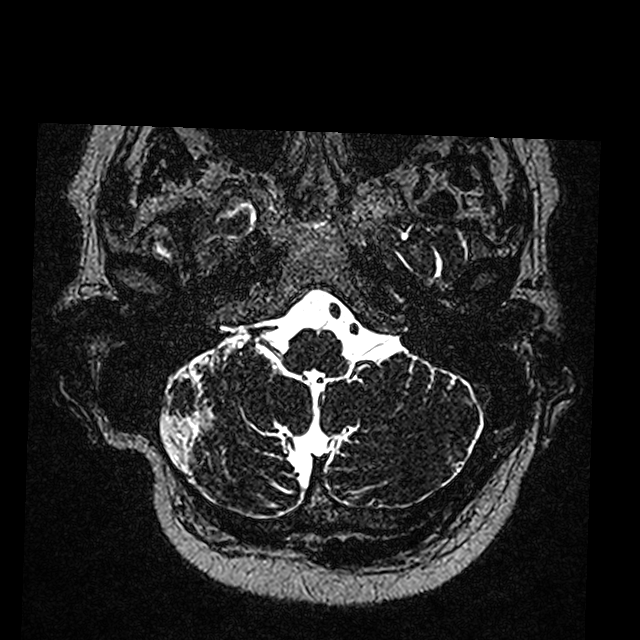
Routine MRI of the internal auditory meatuses and cerebellopontine angles, axial plane, 1.5 T, man. The patient's left is on the viewer's right.
Slice 21 of 72, high-resolution T2-weighted (SPACE) (0.6 mm spacing, numbered from below).
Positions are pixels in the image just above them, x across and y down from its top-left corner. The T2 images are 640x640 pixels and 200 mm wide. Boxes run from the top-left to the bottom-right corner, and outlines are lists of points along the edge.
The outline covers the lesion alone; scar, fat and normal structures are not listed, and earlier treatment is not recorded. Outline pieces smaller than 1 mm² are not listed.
On the patient's right side there is an acoustic neuroma (vestibular schwannoma): box {"left": 249, "top": 327, "right": 275, "bottom": 335}. It measures 8.3 x 2.5 mm on this slice (longest diameter and the width at right angles to it).
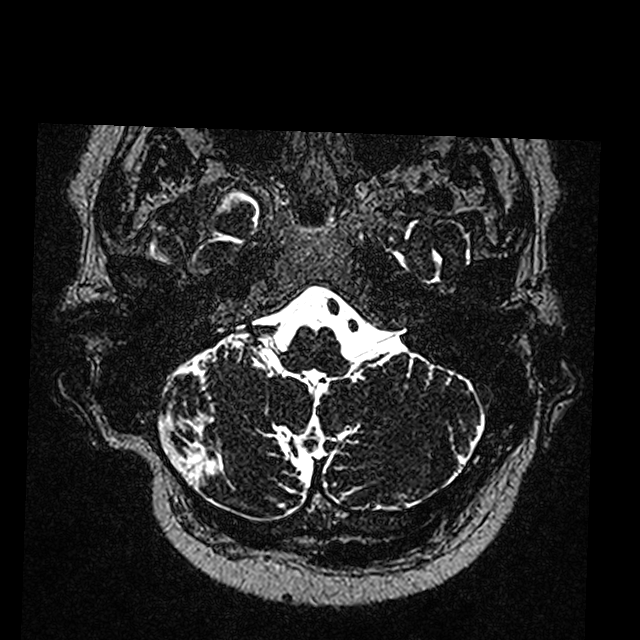
1.2 mm higher: slice 23/72.
Schwannoma, box {"left": 248, "top": 327, "right": 275, "bottom": 335}. It measures 8.4 x 3 mm on this slice (longest diameter and the width at right angles to it).
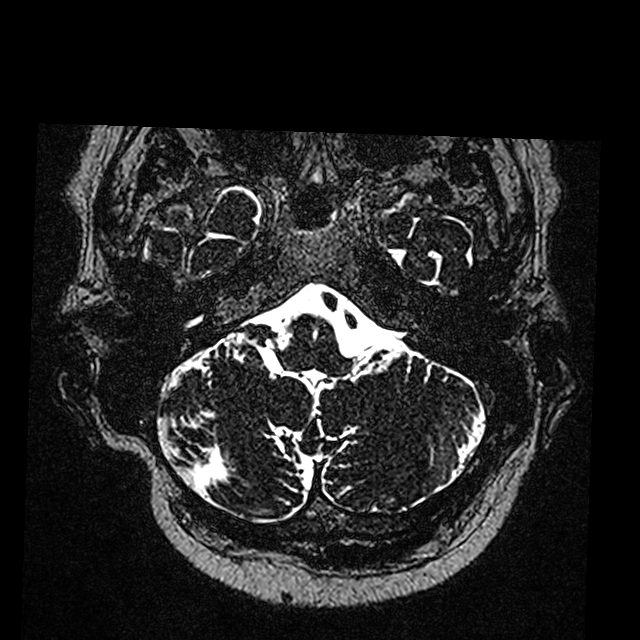
1.2 mm higher: slice 25/72.
Schwannoma, box {"left": 246, "top": 325, "right": 277, "bottom": 347}. It measures 10 x 6.6 mm on this slice (longest diameter and the width at right angles to it). Its signal is lower than that of CSF on this sequence.
These levels pass through the lower part of the tumor, which is 16 mm tall in all.